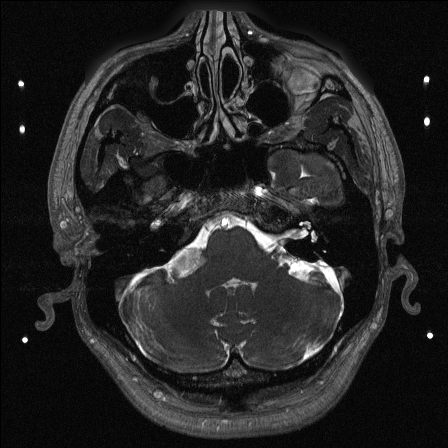
Axial MRI of the head at 1.5 T in a 40-year-old male patient, acquired for Gamma Knife radiosurgery planning. The patient's right is on the left of the image.
CISS image, slice 11/80 from the bottom; slice spacing 1.5 mm.
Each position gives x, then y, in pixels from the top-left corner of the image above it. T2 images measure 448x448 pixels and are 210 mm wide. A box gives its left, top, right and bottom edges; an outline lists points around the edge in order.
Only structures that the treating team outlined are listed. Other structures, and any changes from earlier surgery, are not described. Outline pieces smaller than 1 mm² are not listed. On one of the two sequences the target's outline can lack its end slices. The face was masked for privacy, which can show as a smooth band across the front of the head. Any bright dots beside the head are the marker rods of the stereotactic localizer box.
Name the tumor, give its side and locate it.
Right vestibular schwannoma: box {"left": 174, "top": 250, "right": 202, "bottom": 272}. Longest in-plane diameter 13 mm, perpendicular width 10 mm.
This level passes through the lower part of a right vestibular schwannoma that spans 16 mm from bottom to top.